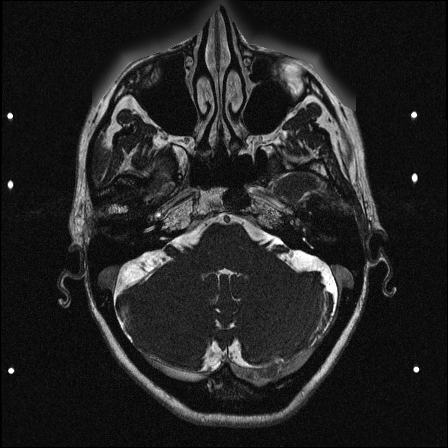
Axial MRI of the head at 1.5 T in a 54-year-old female patient, acquired for Gamma Knife radiosurgery planning. The patient's right is on the left of the image.
Slice 37 of 80, CISS (1 mm spacing, numbered from below).
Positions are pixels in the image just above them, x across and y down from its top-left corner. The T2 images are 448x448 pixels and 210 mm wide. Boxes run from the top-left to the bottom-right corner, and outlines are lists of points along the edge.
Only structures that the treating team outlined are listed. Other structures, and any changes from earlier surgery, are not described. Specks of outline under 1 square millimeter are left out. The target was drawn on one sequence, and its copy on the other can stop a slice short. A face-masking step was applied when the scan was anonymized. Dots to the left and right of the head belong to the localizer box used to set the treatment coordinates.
Cochlea on the left, box {"x1": 290, "y1": 218, "x2": 300, "y2": 226}.
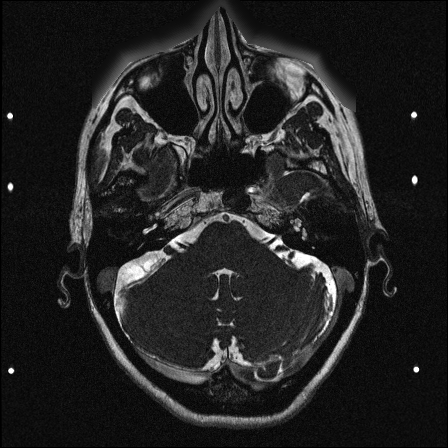
Slice 38 of 80, CISS.
Cochlea on the left, box {"x1": 290, "y1": 218, "x2": 302, "y2": 226}.
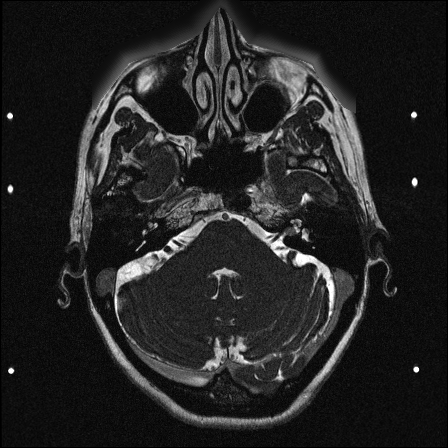
Slice 39 of 80, CISS.
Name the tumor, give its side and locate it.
Vestibular schwannoma (acoustic neuroma) on the left, box {"x1": 284, "y1": 227, "x2": 297, "y2": 236}. On this slice it is 5.7 mm along its longest axis and 4 mm across.
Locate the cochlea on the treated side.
Cochlea on the left, box {"x1": 291, "y1": 219, "x2": 302, "y2": 227}.
These levels pass through the lower part of a left vestibular schwannoma (acoustic neuroma) that spans 6 mm from bottom to top.
The shortest distance from the tumor to the cochlea, over all slices, is 1.3 mm.